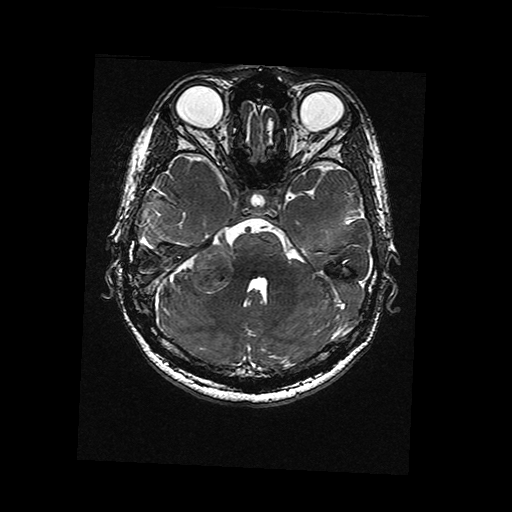
Axial MRI of the internal auditory canals at 1.5 T in a man, from routine clinical care. The patient's right is on the left of the image.
FIESTA image, slice 108/144 from the bottom; slice spacing 0.4 mm.
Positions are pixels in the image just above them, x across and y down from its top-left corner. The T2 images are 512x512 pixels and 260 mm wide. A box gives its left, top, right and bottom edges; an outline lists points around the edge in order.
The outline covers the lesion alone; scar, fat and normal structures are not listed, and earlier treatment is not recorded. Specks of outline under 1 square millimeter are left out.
On the patient's right side there is a vestibular schwannoma: outline (220,245), (209,245), (196,256), (195,271), (192,273), (193,287), (196,292), (204,295), (220,292), (226,289), (234,278), (234,257), (229,250). On this slice it is 27 mm along its longest axis and 22 mm across. It is darker than the cerebrospinal fluid.
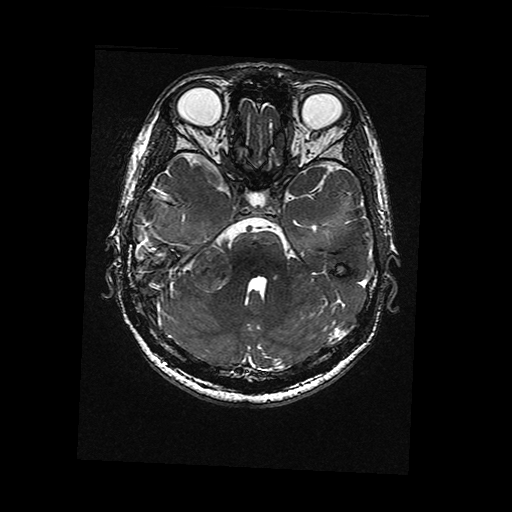
Slice 111 of 144.
Tumor: outline (215,245), (209,245), (198,253), (192,266), (191,279), (193,280), (193,284), (204,293), (211,293), (221,289), (228,283), (232,276), (231,261), (222,248). On this slice it is 25 mm along its longest axis and 21 mm across.
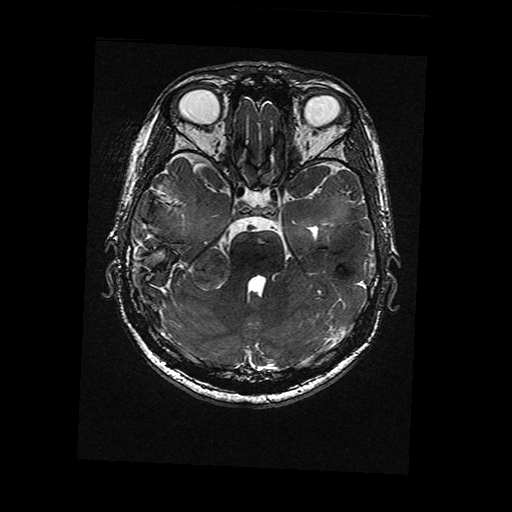
Slice 114 of 144.
Tumor: outline (220,248), (212,248), (211,251), (205,253), (194,263), (192,267), (193,281), (199,288), (205,290), (216,290), (222,287), (226,282), (230,271), (230,262), (226,253). On this slice it is 23 mm along its longest axis and 19 mm across. Its signal is lower than that of CSF on this sequence.
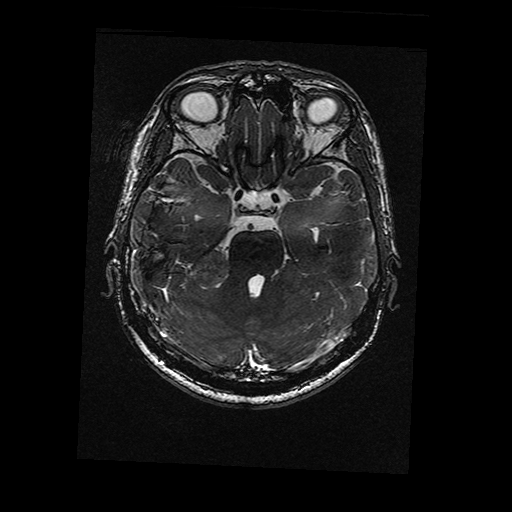
Slice 117 of 144.
Tumor: outline (221,251), (209,250), (201,257), (200,261), (194,269), (194,278), (200,287), (217,287), (228,277), (229,262). On this slice it is 21 mm along its longest axis and 17 mm across. Its signal is lower than that of CSF on this sequence.
These levels pass through the upper part of a right vestibular schwannoma that spans 24 mm from bottom to top.